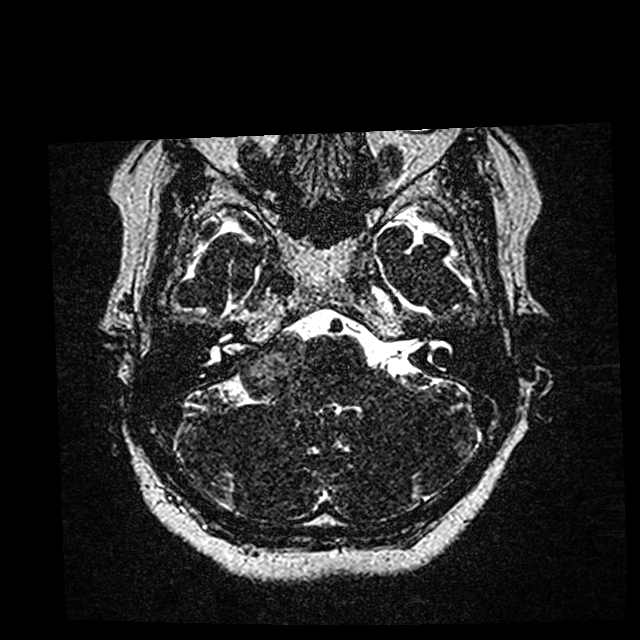
Axial 1.5 T MRI through the temporal bones and posterior fossa of a woman; standard radiological display.
Slice 39 of 72, T2-weighted 3D SPACE (0.6 mm spacing, numbered from below).
FINDINGS:
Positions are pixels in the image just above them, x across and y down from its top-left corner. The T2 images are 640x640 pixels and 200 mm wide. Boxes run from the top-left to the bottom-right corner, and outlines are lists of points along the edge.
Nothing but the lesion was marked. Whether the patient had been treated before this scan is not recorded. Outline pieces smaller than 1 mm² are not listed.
Right vestibular schwannoma: outline (295 332), (277 333), (267 343), (245 348), (235 354), (239 379), (251 398), (285 397), (303 382), (307 366), (306 348). Longest in-plane diameter 25 mm, perpendicular width 22 mm. Compared with the bright fluid it appears gray.
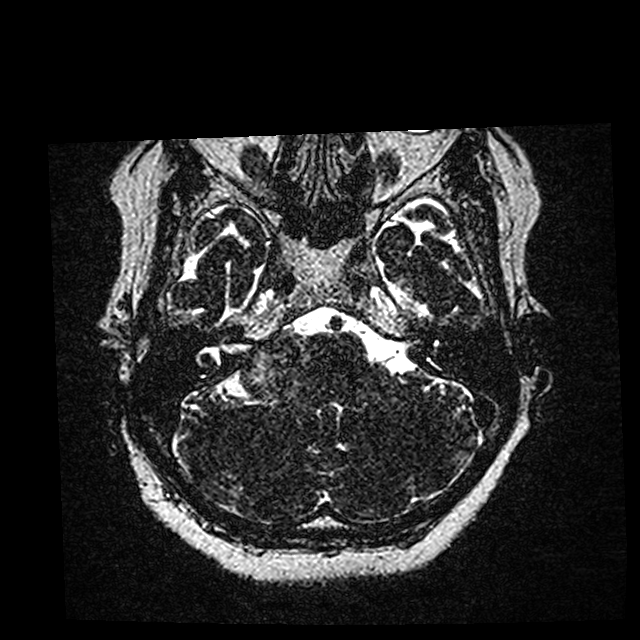
1.2 mm higher: slice 41/72.
The tumor on this image: outline (303 335), (284 329), (273 334), (260 346), (239 354), (239 380), (257 399), (265 402), (287 400), (307 382), (313 371), (314 352). Longest in-plane diameter 25 mm, perpendicular width 21 mm. It is darker than the cerebrospinal fluid.
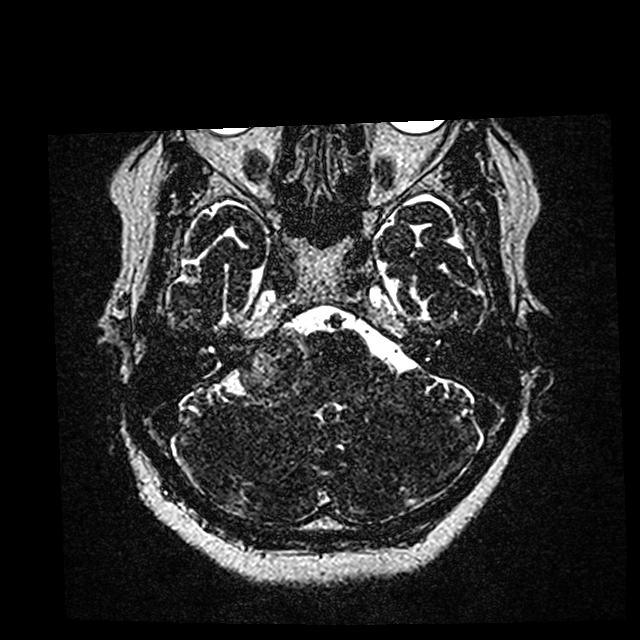
1.2 mm higher: slice 43/72.
The tumor on this image: outline (299 331), (278 331), (255 350), (241 367), (243 387), (258 401), (275 405), (293 400), (313 383), (313 354). Longest in-plane diameter 25 mm, perpendicular width 22 mm.
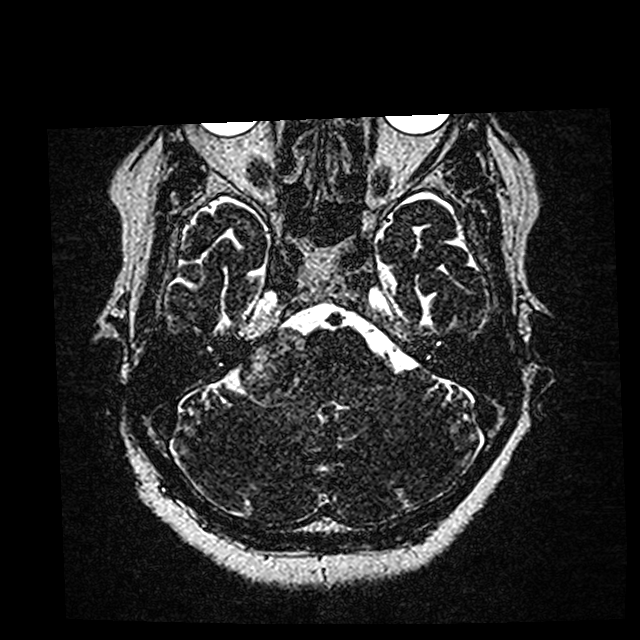
1.2 mm higher: slice 45/72.
The tumor on this image: outline (298 331), (284 329), (274 332), (246 358), (241 381), (249 396), (258 404), (283 405), (293 402), (312 385), (315 376), (312 352). Longest in-plane diameter 26 mm, perpendicular width 22 mm. Its signal is lower than that of CSF on this sequence.
Summary:
These levels pass through the middle part of the tumor, which is 20 mm tall in all.